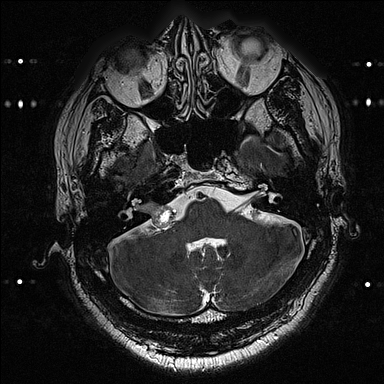
MRI through the posterior fossa, axial plane, 1.5 T. 60-year-old male patient; planning study for stereotactic radiosurgery. Anterior is up and the patient's left is on the viewer's right.
Slice 15 of 40, thin-slice T2-weighted TSE (1.5 mm spacing, numbered from below).
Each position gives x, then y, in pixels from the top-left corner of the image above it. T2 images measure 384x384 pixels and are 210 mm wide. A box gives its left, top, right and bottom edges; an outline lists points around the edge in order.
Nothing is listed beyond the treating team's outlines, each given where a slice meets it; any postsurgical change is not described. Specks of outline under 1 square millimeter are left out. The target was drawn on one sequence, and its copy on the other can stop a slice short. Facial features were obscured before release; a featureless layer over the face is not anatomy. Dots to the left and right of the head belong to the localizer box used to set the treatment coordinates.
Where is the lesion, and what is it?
Right vestibular schwannoma (acoustic neuroma): box left=135, top=202, right=177, bottom=229. It measures 23 x 14 mm on this slice (longest diameter and the width at right angles to it).
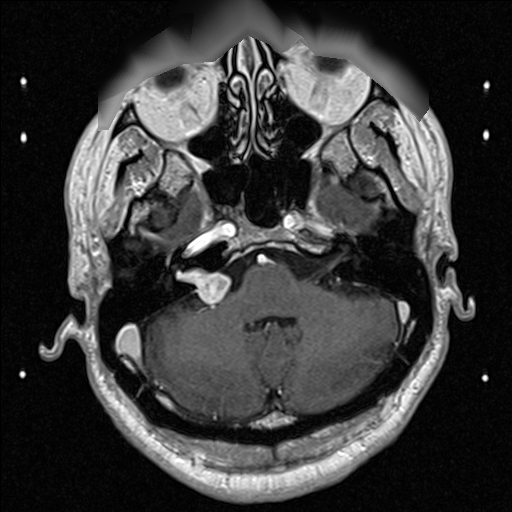
The matching post-gadolinium T1-weighted slice (34 of 120).
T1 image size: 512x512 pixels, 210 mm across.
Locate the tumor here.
The tumor on this image: box left=176, top=269, right=231, bottom=304. It measures 23 x 14 mm on this slice (longest diameter and the width at right angles to it). The lesion enhances.
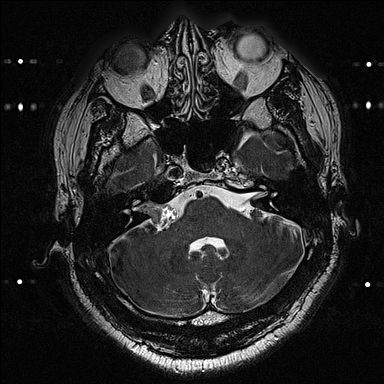
Thin-slice T2-weighted TSE, one slice higher (16/40).
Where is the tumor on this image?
The tumor on this image: box left=136, top=202, right=177, bottom=229. It measures 23 x 14 mm on this slice (longest diameter and the width at right angles to it).
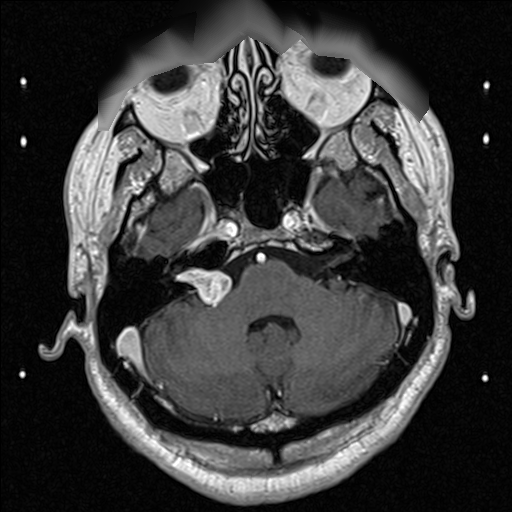
The matching post-gadolinium T1-weighted slice (35 of 120).
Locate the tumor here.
The tumor on this image: box left=176, top=269, right=232, bottom=304. It measures 23 x 14 mm on this slice (longest diameter and the width at right angles to it). It is bright after contrast.
Right vestibular schwannoma (acoustic neuroma), 23 x 14 mm at its widest on T1, 14 mm craniocaudally; volume 1.4 cm³.